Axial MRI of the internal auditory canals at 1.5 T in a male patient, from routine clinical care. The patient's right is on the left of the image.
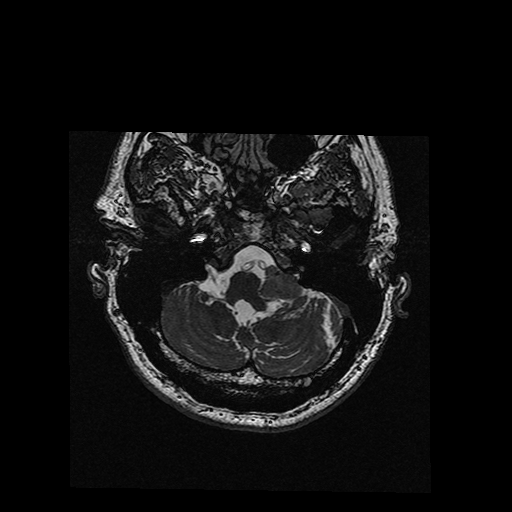
High-resolution T2-weighted (FIESTA), slice 37 of 144 (counted upward, 0.4 mm apart).
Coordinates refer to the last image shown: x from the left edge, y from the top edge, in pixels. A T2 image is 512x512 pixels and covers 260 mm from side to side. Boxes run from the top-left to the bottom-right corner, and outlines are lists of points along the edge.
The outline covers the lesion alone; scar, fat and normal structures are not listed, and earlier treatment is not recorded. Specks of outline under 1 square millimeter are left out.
Vestibular schwannoma on the left, box (x1=261 y1=265 x2=301 y2=301). Longest in-plane diameter 22 mm, perpendicular width 18 mm. Its signal is lower than that of CSF on this sequence.
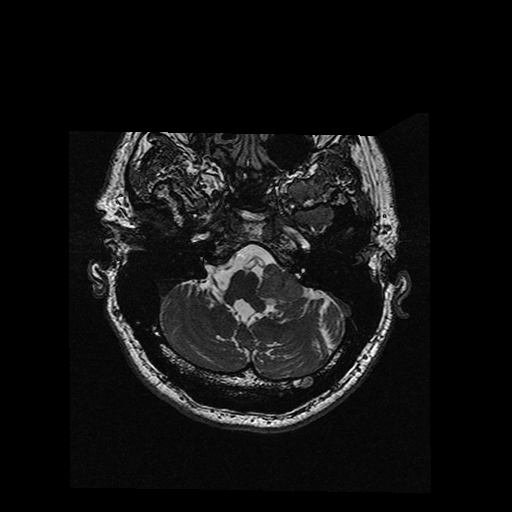
Slice 40 of 144, 1.2 mm higher.
Tumor: box (x1=258 y1=264 x2=303 y2=305). Longest in-plane diameter 24 mm, perpendicular width 20 mm. It is darker than the cerebrospinal fluid.
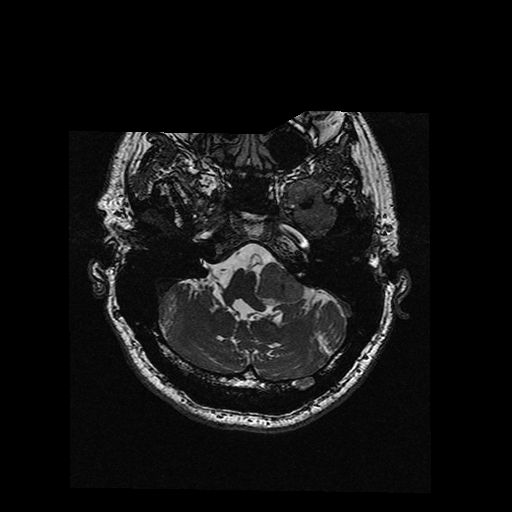
Slice 43 of 144, 1.2 mm higher.
Tumor: box (x1=256 y1=262 x2=305 y2=304). Longest in-plane diameter 26 mm, perpendicular width 20 mm. It is darker than the cerebrospinal fluid.
These levels pass through the lower part of the tumor, which is 32 mm tall in all.